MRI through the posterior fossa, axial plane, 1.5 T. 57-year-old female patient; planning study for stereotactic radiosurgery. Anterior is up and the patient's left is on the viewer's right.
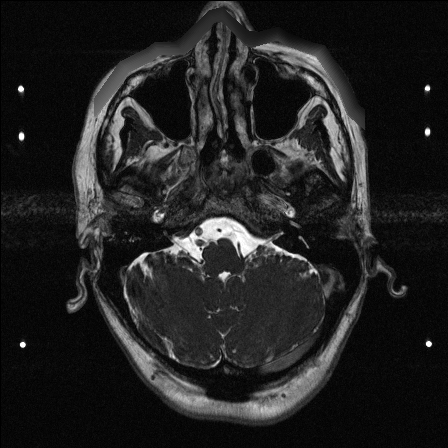
High-resolution T2-weighted (CISS), slice 24 of 80 (counted upward, 1.5 mm apart).
FINDINGS:
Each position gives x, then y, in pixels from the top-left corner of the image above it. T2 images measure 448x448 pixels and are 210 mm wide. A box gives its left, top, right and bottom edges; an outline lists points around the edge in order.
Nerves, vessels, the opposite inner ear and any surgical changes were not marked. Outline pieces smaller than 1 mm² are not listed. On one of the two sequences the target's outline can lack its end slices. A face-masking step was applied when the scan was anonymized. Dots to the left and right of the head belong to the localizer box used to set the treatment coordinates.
Cochlea on the left, box {"x1": 290, "y1": 221, "x2": 299, "y2": 228}.
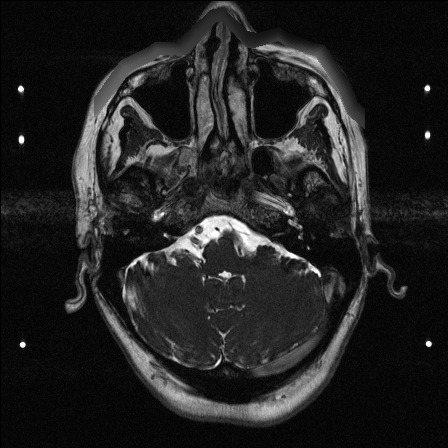
Slice 25 of 80, high-resolution T2-weighted (CISS).
Cochlea on the left, box {"x1": 288, "y1": 217, "x2": 300, "y2": 228}.
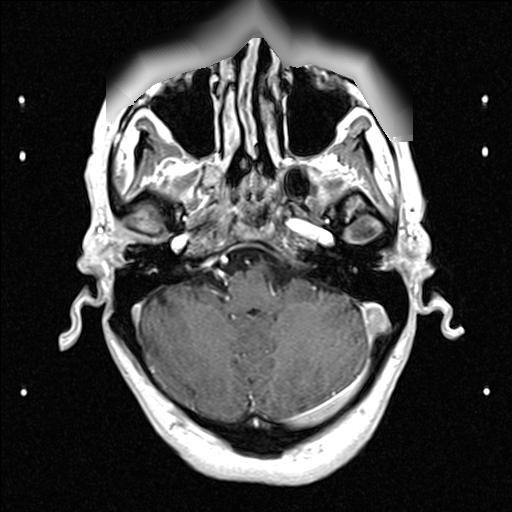
Contrast-enhanced T1-weighted image at about the same level (slice 34 of 120).
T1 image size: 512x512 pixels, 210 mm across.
Cochlea on the left, box {"x1": 327, "y1": 249, "x2": 340, "y2": 259}.
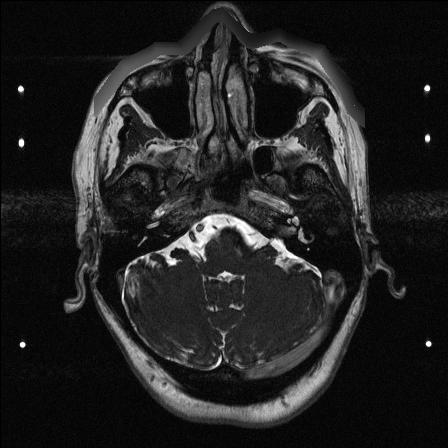
Slice 26 of 80, high-resolution T2-weighted (CISS).
There is a left-sided vestibular schwannoma (acoustic neuroma), outline (291 231), (290 233), (287 237), (280 236), (276 232), (277 229), (281 225), (285 227). Longest in-plane diameter 6.8 mm, perpendicular width 5.1 mm.
Cochlea on the left, box {"x1": 287, "y1": 216, "x2": 299, "y2": 226}.
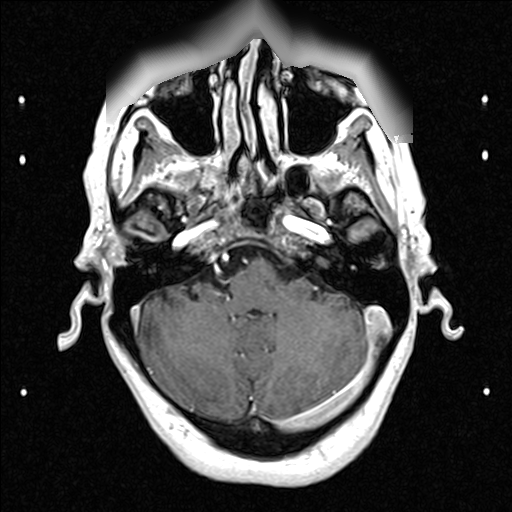
Contrast-enhanced T1-weighted image at about the same level (slice 35 of 120).
Schwannoma, box {"x1": 317, "y1": 257, "x2": 328, "y2": 268}. Longest in-plane diameter 5.2 mm, perpendicular width 3.8 mm. The tumor's outline begins on this slice and continues upward.
Cochlea on the left, box {"x1": 326, "y1": 245, "x2": 340, "y2": 258}.
Impression:
These levels pass through the lower part of a left vestibular schwannoma (acoustic neuroma) that spans 7.5 mm from bottom to top.
The shortest distance from the tumor to the cochlea, over all slices, is 1.8 mm.